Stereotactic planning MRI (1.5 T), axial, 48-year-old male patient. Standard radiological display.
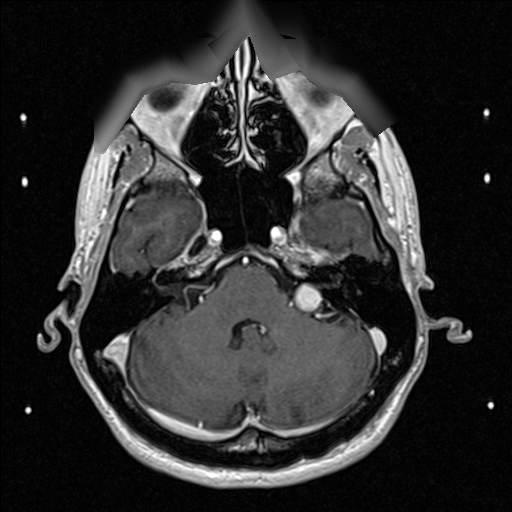
Contrast-enhanced T1-weighted 3D gradient-echo image, slice 36/120 from the bottom; slice spacing 1.5 mm.
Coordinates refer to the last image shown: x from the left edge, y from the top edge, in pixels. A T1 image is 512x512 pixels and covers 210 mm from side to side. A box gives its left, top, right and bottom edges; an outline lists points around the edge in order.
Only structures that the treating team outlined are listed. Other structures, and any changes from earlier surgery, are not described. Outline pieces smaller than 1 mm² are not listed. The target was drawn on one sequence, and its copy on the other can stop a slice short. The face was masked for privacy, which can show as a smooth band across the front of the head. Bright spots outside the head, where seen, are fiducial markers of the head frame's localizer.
On the patient's left side there is a vestibular schwannoma: box x1=295, y1=285, x2=322, y2=312. On this slice it is 11 mm along its longest axis and 11 mm across. It enhances strongly and fairly evenly.
Left cochlea: box x1=329, y1=273, x2=343, y2=281.
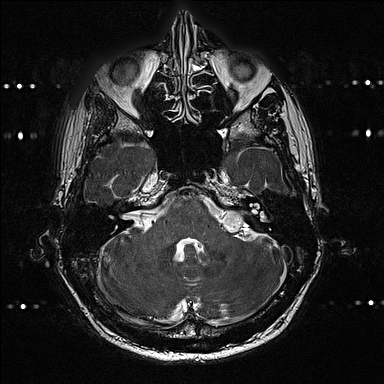
Nearly the same level, high-resolution T2-weighted, slice 25/40.
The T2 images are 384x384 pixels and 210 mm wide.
Schwannoma, box x1=223, y1=211, x2=249, y2=232. On this slice it is 15 mm along its longest axis and 12 mm across.
Left cochlea: box x1=249, y1=203, x2=260, y2=209.
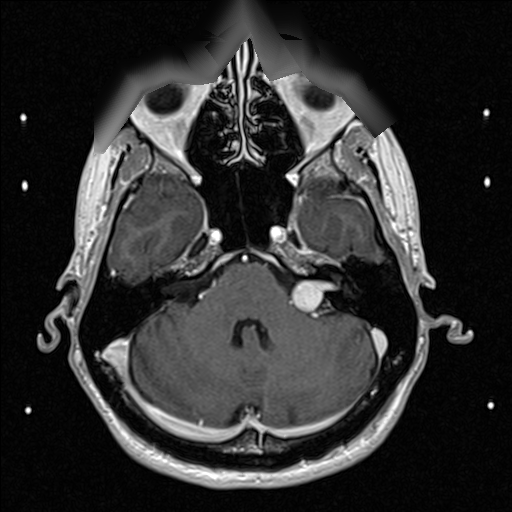
Slice 37 of 120, contrast-enhanced T1-weighted 3D gradient-echo.
Schwannoma, box x1=292, y1=281, x2=336, y2=312. On this slice it is 19 mm along its longest axis and 12 mm across.
Left cochlea: box x1=330, y1=273, x2=343, y2=281.
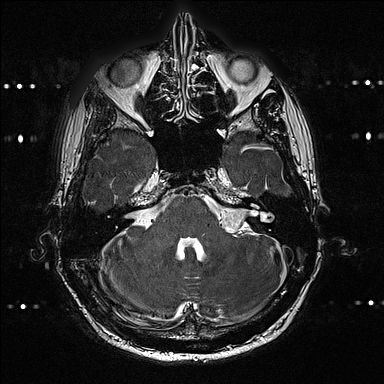
Nearly the same level, high-resolution T2-weighted, slice 26/40.
Schwannoma, box x1=221, y1=208, x2=254, y2=232. On this slice it is 18 mm along its longest axis and 13 mm across.
Left cochlea: box x1=250, y1=203, x2=260, y2=209.
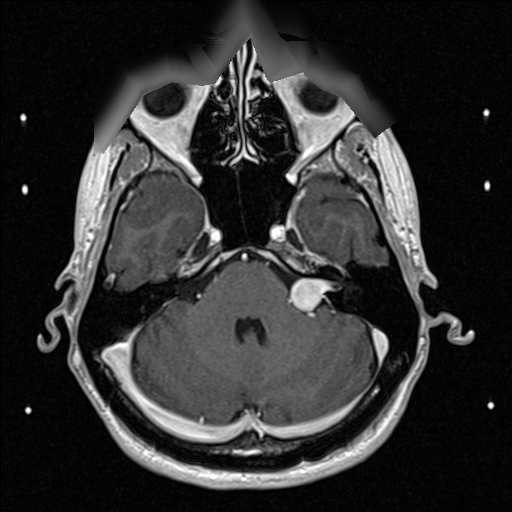
Slice 38 of 120, contrast-enhanced T1-weighted 3D gradient-echo.
Schwannoma, box x1=290, y1=279, x2=334, y2=312. On this slice it is 18 mm along its longest axis and 13 mm across. Enhancement is strong and mostly uniform.
Left cochlea: box x1=333, y1=274, x2=341, y2=280.
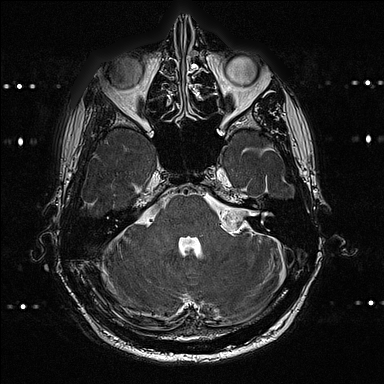
Nearly the same level, high-resolution T2-weighted, slice 27/40.
Schwannoma, box x1=220, y1=207, x2=250, y2=232. On this slice it is 17 mm along its longest axis and 14 mm across.
Left cochlea: box x1=253, y1=205, x2=257, y2=208.
Largest axial size 19 x 12 mm, craniocaudal extent 16 mm, volume 1.3 cm³ (from the T1 outlines on all slices).
At their closest over all slices, the outlines of the tumor and the cochlea are 2.2 mm apart.